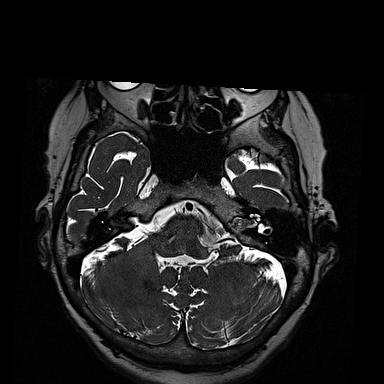
Axial 3 T MRI through the temporal bones and posterior fossa of a woman; standard radiological display.
T2-weighted 3D SPACE, slice 29 of 60 (counted upward, 0.5 mm apart).
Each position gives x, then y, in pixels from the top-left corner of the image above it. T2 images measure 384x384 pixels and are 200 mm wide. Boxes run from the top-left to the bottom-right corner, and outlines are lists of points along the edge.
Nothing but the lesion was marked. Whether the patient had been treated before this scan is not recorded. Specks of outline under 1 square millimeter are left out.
Left vestibular schwannoma (acoustic neuroma): 2 parts, outline (x=229, y=229), (x=231, y=229), (x=231, y=231), (x=234, y=234), (x=240, y=234), (x=241, y=231), (x=244, y=230), (x=251, y=223), (x=251, y=221), (x=248, y=219), (x=243, y=219), (x=243, y=218), (x=234, y=218), (x=231, y=225), (x=229, y=225); box x1=219, y1=230, x2=223, y2=235. Its signal is lower than that of CSF on this sequence.
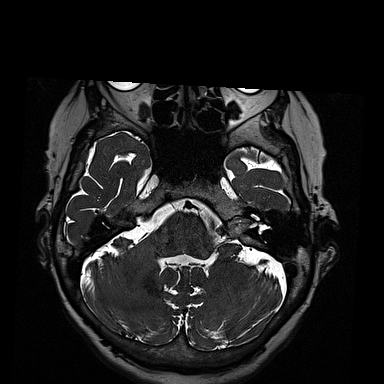
1 mm higher: slice 31/60.
Tumor: outline (x=251, y=221), (x=249, y=219), (x=234, y=218), (x=228, y=222), (x=227, y=227), (x=220, y=226), (x=219, y=228), (x=217, y=228), (x=216, y=233), (x=220, y=236), (x=228, y=235), (x=230, y=238), (x=237, y=238), (x=242, y=233), (x=244, y=233), (x=246, y=231), (x=248, y=226), (x=251, y=224). It measures 19 x 10 mm on this slice (longest diameter and the width at right angles to it).
These levels pass through the lower part of a left vestibular schwannoma (acoustic neuroma) that spans 14 mm from bottom to top.